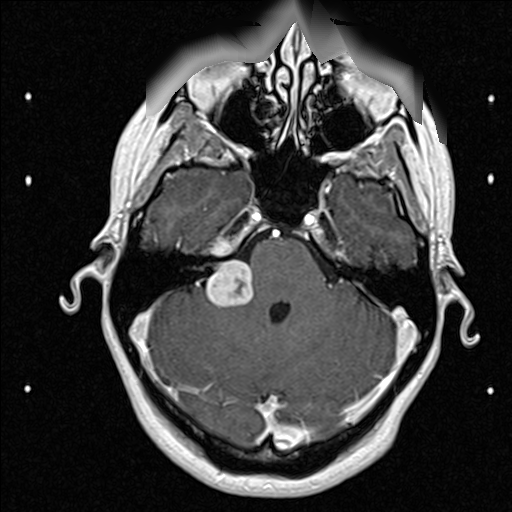
Axial MRI of the head at 1.5 T in a 45-year-old woman, acquired for Gamma Knife radiosurgery planning. The patient's right is on the left of the image.
Slice 36 of 120, post-gadolinium T1-weighted (1.5 mm spacing, numbered from below).
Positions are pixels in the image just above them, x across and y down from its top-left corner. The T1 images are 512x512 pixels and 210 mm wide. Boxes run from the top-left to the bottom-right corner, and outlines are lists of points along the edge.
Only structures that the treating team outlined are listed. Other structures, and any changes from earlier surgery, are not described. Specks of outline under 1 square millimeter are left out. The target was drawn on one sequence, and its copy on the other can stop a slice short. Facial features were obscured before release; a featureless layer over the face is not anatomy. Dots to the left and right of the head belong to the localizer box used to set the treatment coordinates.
There is a right-sided vestibular schwannoma, outline [209, 299], [206, 292], [208, 279], [217, 271], [220, 264], [233, 260], [249, 266], [252, 272], [254, 293], [249, 302], [245, 305], [227, 307], [218, 306]. On this slice it is 21 mm along its longest axis and 20 mm across. It is bright after contrast.
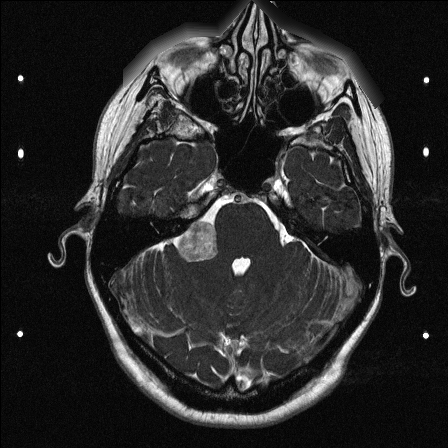
The matching heavily T2-weighted 3D CISS slice (32 of 80).
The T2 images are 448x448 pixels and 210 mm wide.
Schwannoma, outline [214, 226], [217, 232], [217, 250], [214, 257], [198, 262], [188, 261], [181, 256], [178, 249], [179, 241], [191, 223], [202, 221]. On this slice it is 21 mm along its longest axis and 19 mm across. Compared with the bright fluid it appears gray.
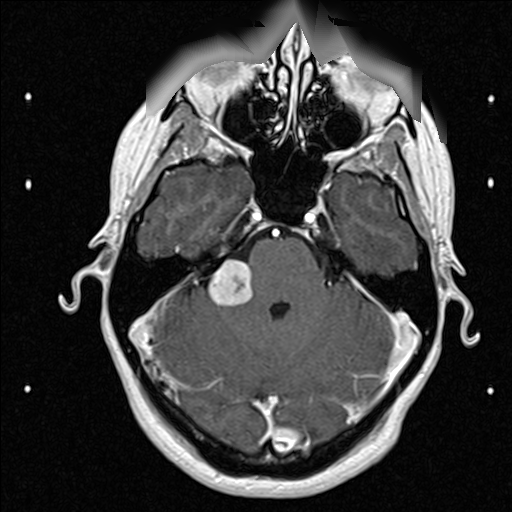
Post-gadolinium T1-weighted, one slice higher (37/120).
Schwannoma, outline [217, 305], [212, 300], [209, 292], [210, 284], [214, 273], [229, 259], [241, 261], [247, 265], [251, 272], [251, 298], [245, 303], [235, 306]. On this slice it is 21 mm along its longest axis and 18 mm across. The lesion enhances.
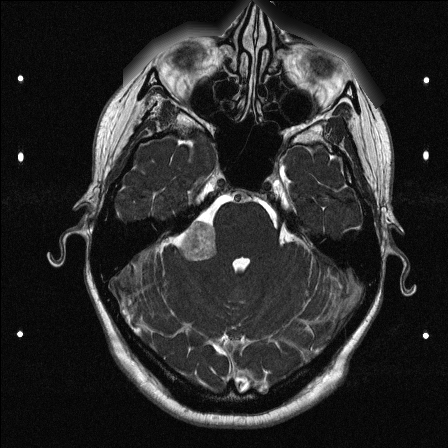
The matching heavily T2-weighted 3D CISS slice (33 of 80).
Schwannoma, outline [208, 259], [200, 261], [188, 259], [180, 249], [185, 233], [194, 221], [209, 224], [215, 232], [216, 253]. On this slice it is 20 mm along its longest axis and 17 mm across. Its signal is lower than that of CSF on this sequence.
These levels pass through the middle part of a right vestibular schwannoma that spans 20 mm from bottom to top.